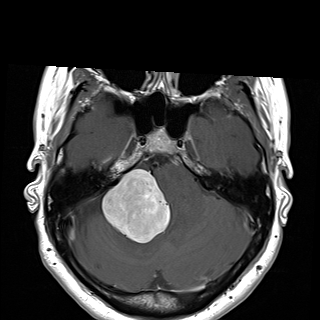
Axial MRI of the internal auditory canals at 3 T in a woman, from routine clinical care. The patient's right is on the left of the image.
Post-gadolinium T1-weighted, slice 9 of 15 (counted upward, 3.1 mm apart).
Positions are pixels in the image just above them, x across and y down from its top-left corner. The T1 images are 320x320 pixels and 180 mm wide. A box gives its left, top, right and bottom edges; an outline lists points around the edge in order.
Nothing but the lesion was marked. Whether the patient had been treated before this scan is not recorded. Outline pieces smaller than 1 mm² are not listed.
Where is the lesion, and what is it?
On the patient's right side there is a vestibular schwannoma: outline (131, 170), (103, 196), (102, 214), (120, 235), (132, 243), (145, 245), (166, 229), (172, 219), (172, 210), (154, 177), (144, 170). Longest in-plane diameter 43 mm, perpendicular width 39 mm. It enhances and is brighter than brain.
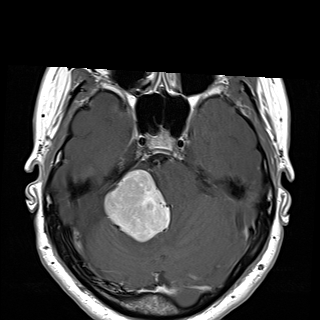
Slice 10 of 15, 3.1 mm higher.
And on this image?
The tumor on this image: outline (134, 169), (106, 193), (104, 208), (108, 218), (120, 231), (135, 241), (144, 243), (170, 226), (171, 209), (152, 175), (145, 169). Longest in-plane diameter 42 mm, perpendicular width 37 mm. It enhances strongly and fairly evenly.
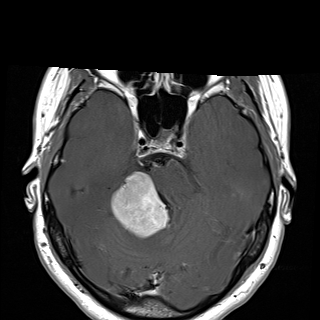
Slice 11 of 15, 3.1 mm higher.
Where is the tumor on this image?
The tumor on this image: outline (135, 172), (115, 190), (111, 205), (115, 219), (123, 229), (139, 239), (145, 239), (159, 233), (170, 223), (170, 213), (167, 205), (159, 198), (155, 184), (149, 175), (144, 172). Longest in-plane diameter 38 mm, perpendicular width 32 mm. It is bright after contrast.
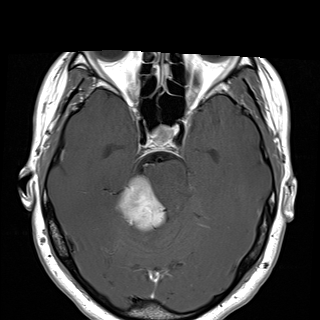
Slice 12 of 15, 3.1 mm higher.
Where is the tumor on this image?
The tumor on this image: outline (135, 177), (129, 181), (120, 196), (120, 210), (129, 225), (140, 230), (158, 229), (165, 223), (165, 210), (160, 202), (157, 201), (150, 187), (149, 180), (144, 177). Longest in-plane diameter 32 mm, perpendicular width 23 mm. It enhances and is brighter than brain.
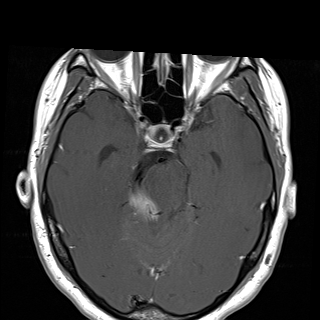
Slice 13 of 15, 3.1 mm higher.
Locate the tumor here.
The tumor on this image: outline (131, 195), (131, 202), (132, 202), (133, 206), (135, 206), (147, 218), (156, 218), (157, 209), (155, 207), (155, 204), (150, 199), (148, 199), (142, 193), (136, 193), (136, 194). Longest in-plane diameter 19 mm, perpendicular width 9.3 mm. It enhances and is brighter than brain. This slice clips the upper edge of the tumor.
These levels pass through the upper part of a right vestibular schwannoma that spans 38 mm from bottom to top.